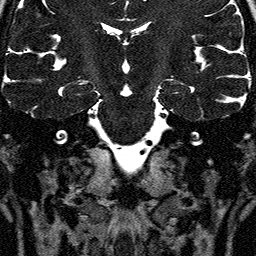
Coronal MRI of the internal auditory canals at 1 T in a woman, from routine clinical care. The patient's right is on the left of the image.
Slice 16 of 34, T2-weighted (0.7 mm spacing, numbered from anterior to posterior).
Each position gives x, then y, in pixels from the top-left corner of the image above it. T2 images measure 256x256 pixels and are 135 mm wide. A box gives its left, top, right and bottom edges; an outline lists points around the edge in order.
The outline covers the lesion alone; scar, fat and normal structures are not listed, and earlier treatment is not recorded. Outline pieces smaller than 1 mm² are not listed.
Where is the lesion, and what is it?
There is a left-sided acoustic neuroma (vestibular schwannoma), box left=178, top=129, right=188, bottom=136. On this slice it is 5.3 mm along its longest axis and 4.2 mm across. This is the most anterior slice with a tumor outline.
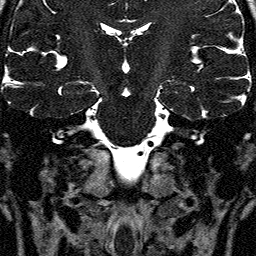
1.4 mm further back: slice 18/34.
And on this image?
The tumor on this image: box left=172, top=128, right=194, bottom=138. On this slice it is 12 mm along its longest axis and 5.3 mm across. Its signal is lower than that of CSF on this sequence.
These levels pass through the front part of a left acoustic neuroma (vestibular schwannoma) that spans 9.8 mm from front to back.